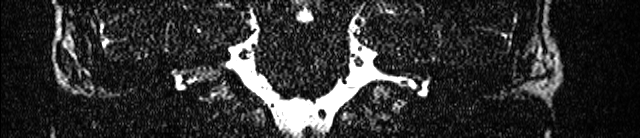
Coronal MRI of the internal auditory canals at 1.5 T in a man, from routine clinical care. The patient's right is on the left of the image. These are multiplanar reformats.
Slice 60 of 136, T2-weighted (0.4 mm spacing, numbered from anterior to posterior).
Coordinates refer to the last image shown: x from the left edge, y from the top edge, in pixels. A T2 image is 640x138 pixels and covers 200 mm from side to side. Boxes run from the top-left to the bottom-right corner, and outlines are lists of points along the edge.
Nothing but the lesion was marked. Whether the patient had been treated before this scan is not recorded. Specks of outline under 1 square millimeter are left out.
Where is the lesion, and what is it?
There is a right-sided vestibular schwannoma, box x1=195, y1=65, x2=225, y2=82. On this slice it is 9.7 mm along its longest axis and 5.9 mm across.
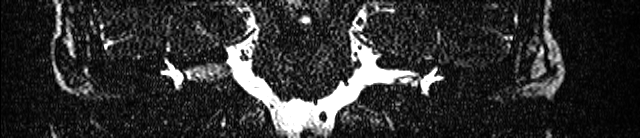
Slice 63 of 136, 1.2 mm further back.
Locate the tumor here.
Tumor: box x1=191, y1=62, x2=232, y2=82. On this slice it is 13 mm along its longest axis and 7.5 mm across. Its signal is lower than that of CSF on this sequence.
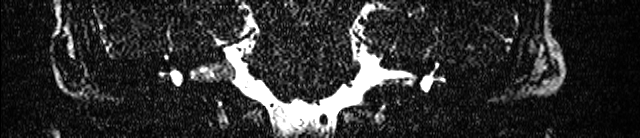
Slice 66 of 136, 1.2 mm further back.
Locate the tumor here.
Tumor: box x1=193, y1=60, x2=235, y2=82. On this slice it is 13 mm along its longest axis and 8.7 mm across. It is darker than the cerebrospinal fluid.
These levels pass through the front part of the tumor, which measures 11 mm from front to back in all.